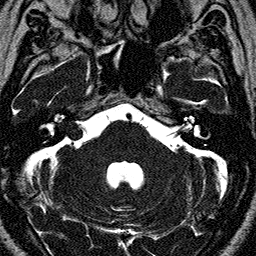
Axial 1 T MRI through the temporal bones and posterior fossa of a male patient; standard radiological display.
T2-weighted, slice 16 of 30 (counted upward, 0.7 mm apart).
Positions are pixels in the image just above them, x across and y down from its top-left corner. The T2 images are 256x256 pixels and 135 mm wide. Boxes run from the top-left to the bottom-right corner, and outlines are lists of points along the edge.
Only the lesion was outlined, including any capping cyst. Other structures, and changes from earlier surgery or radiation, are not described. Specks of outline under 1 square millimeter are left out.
Right vestibular schwannoma: box {"left": 58, "top": 119, "right": 82, "bottom": 141}. On this slice it is 14 mm along its longest axis and 9 mm across. Its signal is lower than that of CSF on this sequence.
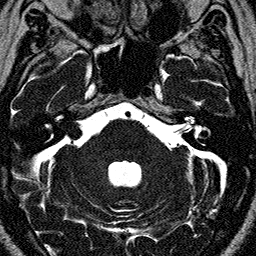
Slice 18 of 30.
Schwannoma, box {"left": 58, "top": 119, "right": 82, "bottom": 140}. On this slice it is 15 mm along its longest axis and 8.7 mm across.
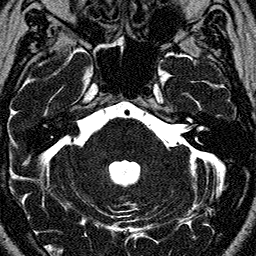
Slice 20 of 30.
Schwannoma, box {"left": 61, "top": 121, "right": 80, "bottom": 137}. On this slice it is 11 mm along its longest axis and 8.7 mm across.
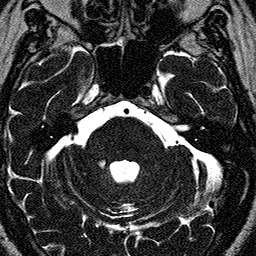
Slice 22 of 30.
Schwannoma, box {"left": 67, "top": 123, "right": 78, "bottom": 134}. On this slice it is 7.4 mm along its longest axis and 6.2 mm across. It is darker than the cerebrospinal fluid.
The tumor is at its widest on slice 18: 15 x 8.7 mm. Over all slices it is 8.4 mm tall, with a volume of 0.54 cm³.